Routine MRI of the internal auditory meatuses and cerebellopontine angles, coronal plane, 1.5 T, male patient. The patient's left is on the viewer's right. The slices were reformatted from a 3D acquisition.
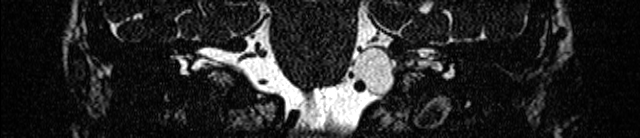
T2-weighted, slice 35 of 100 (counted from the front, 0.4 mm apart).
FINDINGS:
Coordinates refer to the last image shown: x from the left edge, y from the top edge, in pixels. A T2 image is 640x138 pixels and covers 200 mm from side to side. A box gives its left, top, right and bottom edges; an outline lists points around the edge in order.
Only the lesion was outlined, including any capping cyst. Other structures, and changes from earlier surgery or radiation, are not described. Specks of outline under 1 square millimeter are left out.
Left acoustic neuroma (vestibular schwannoma): outline (350,73), (358,81), (364,82), (365,89), (375,96), (391,96), (391,88), (403,68), (423,68), (430,64), (431,59), (424,59), (417,52), (390,52), (381,45), (375,45), (359,51), (358,55), (354,57). Longest in-plane diameter 26 mm, perpendicular width 16 mm.
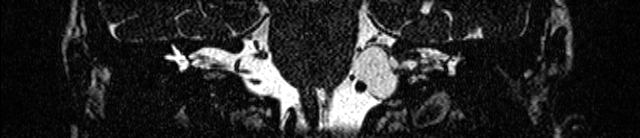
Slice 38 of 100, 1.2 mm further back.
The tumor on this image: outline (349,73), (354,76), (354,79), (365,83), (368,95), (378,100), (386,100), (387,97), (394,96), (403,73), (431,68), (437,59), (423,58), (420,52), (394,52), (389,44), (371,44), (358,51), (353,57). Longest in-plane diameter 28 mm, perpendicular width 18 mm.
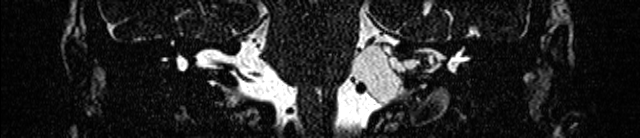
Slice 41 of 100, 1.2 mm further back.
The tumor on this image: outline (365,44), (353,57), (350,74), (364,84), (367,95), (372,96), (378,104), (394,103), (395,98), (400,97), (405,77), (419,73), (423,68), (430,68), (436,61), (435,58), (429,58), (421,52), (397,52), (389,42). Longest in-plane diameter 27 mm, perpendicular width 20 mm.
Impression:
The tumor is at its largest in this plane on slice 38: 28 x 18 mm. Over all slices it spans 29 mm from front to back, with a volume of 5.7 cm³.